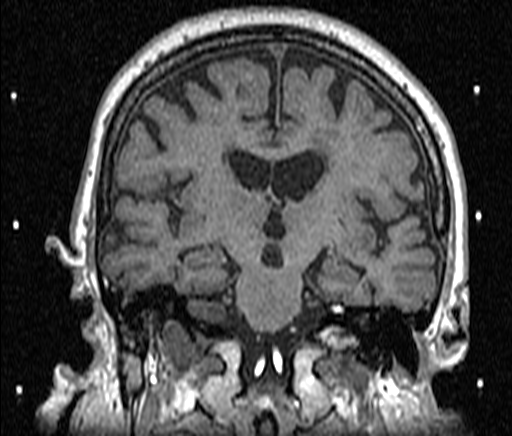
Coronal reformats of a 1.5 T MRI of the head in a 75-year-old male patient, acquired in the axial plane for Gamma Knife radiosurgery planning. The head is up and the patient's right is on the left of the image.
Coronal view, T1-weighted.
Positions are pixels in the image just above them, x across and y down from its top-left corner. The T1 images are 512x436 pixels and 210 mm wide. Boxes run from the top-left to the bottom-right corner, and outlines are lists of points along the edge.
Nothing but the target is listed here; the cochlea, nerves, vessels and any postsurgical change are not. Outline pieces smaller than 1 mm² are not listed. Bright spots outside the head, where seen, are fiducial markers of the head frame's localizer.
On the patient's right side there is an acoustic neuroma (vestibular schwannoma): box {"x1": 186, "y1": 297, "x2": 227, "y2": 327}. It measures 17 mm from side to side and 12 mm from top to bottom in this plane.
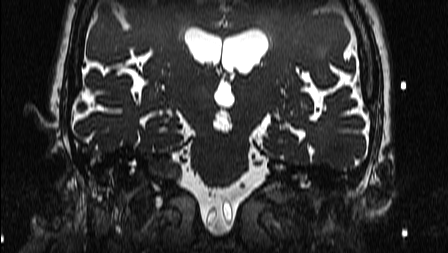
CISS, same coronal plane.
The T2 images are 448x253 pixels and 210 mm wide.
Tumor: box {"x1": 148, "y1": 157, "x2": 183, "y2": 183}. It measures 16 mm from side to side and 12 mm from top to bottom in this plane. Its signal is lower than that of CSF on this sequence.
From the outlines on all axial T2 slices, the tumor spans 18 mm from side to side, 13 mm from front to back and 14 mm from bottom to top; its volume is 1.0 cm³.